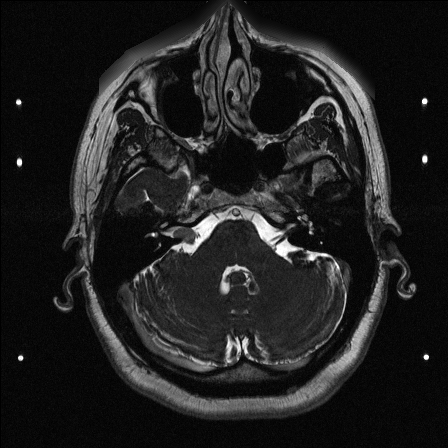
MRI through the posterior fossa, axial plane, 1.5 T. 48-year-old woman; planning study for stereotactic radiosurgery. Anterior is up and the patient's left is on the viewer's right.
Slice 33 of 80, heavily T2-weighted 3D CISS (1.5 mm spacing, numbered from below).
FINDINGS:
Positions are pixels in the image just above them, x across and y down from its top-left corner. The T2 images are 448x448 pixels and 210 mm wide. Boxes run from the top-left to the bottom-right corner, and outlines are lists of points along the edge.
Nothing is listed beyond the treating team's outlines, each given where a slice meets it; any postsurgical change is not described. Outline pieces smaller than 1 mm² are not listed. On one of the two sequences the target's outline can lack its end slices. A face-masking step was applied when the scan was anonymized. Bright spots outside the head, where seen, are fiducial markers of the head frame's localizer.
There is a right-sided vestibular schwannoma (acoustic neuroma), box {"x1": 171, "y1": 227, "x2": 196, "y2": 243}. Longest in-plane diameter 12 mm, perpendicular width 7.6 mm. Compared with the bright fluid it appears gray.
Right cochlea: box {"x1": 160, "y1": 222, "x2": 168, "y2": 228}.
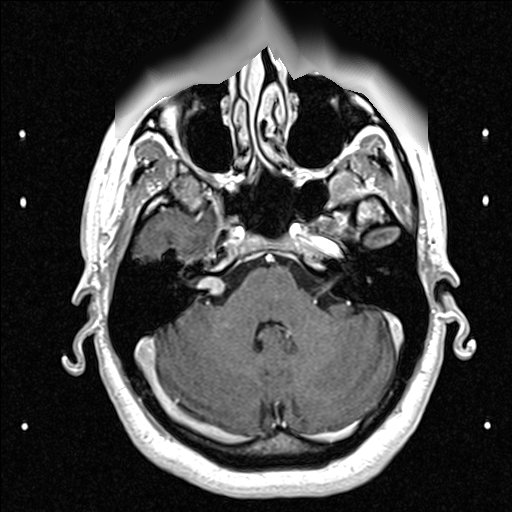
Nearly the same level, post-gadolinium T1-weighted, slice 40/120.
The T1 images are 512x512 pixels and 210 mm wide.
Schwannoma, box {"x1": 196, "y1": 276, "x2": 225, "y2": 295}. Longest in-plane diameter 12 mm, perpendicular width 7.6 mm. The lesion enhances fairly homogeneously.
Summary:
This level passes through the middle part of a right vestibular schwannoma (acoustic neuroma) that spans 9 mm from bottom to top.
The shortest distance from the tumor to the cochlea, over all slices, is 3.9 mm.